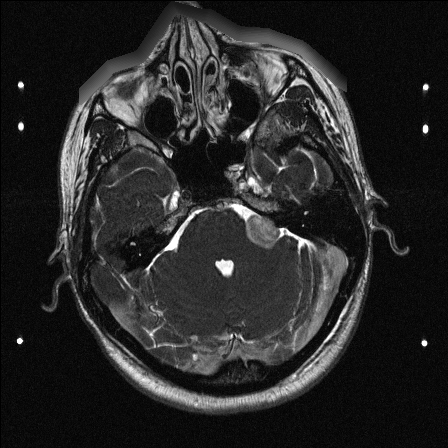
Axial MRI of the head at 1.5 T in a 42-year-old female patient, acquired for Gamma Knife radiosurgery planning. The patient's right is on the left of the image.
Slice 30 of 80, high-resolution T2-weighted (CISS) (1.5 mm spacing, numbered from below).
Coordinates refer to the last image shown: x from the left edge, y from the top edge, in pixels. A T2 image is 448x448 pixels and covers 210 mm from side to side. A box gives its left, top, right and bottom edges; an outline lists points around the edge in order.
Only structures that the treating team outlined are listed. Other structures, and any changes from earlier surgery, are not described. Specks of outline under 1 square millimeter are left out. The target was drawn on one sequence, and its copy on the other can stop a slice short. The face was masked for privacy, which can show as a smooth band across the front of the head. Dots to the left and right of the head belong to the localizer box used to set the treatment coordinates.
On the patient's left side there is a vestibular schwannoma (acoustic neuroma): outline [244, 226], [247, 236], [250, 241], [265, 249], [270, 250], [273, 248], [279, 236], [280, 229], [275, 227], [273, 223], [260, 217], [252, 216], [249, 219]. Longest in-plane diameter 18 mm, perpendicular width 15 mm. Its signal is lower than that of CSF on this sequence.
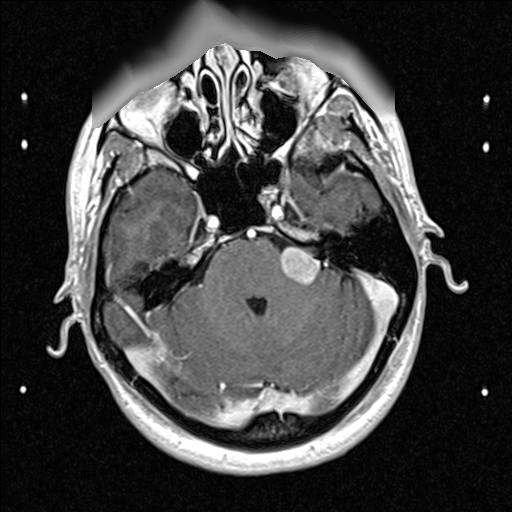
T1-weighted with contrast image at about the same level (slice 40 of 120).
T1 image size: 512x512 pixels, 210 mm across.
Tumor: outline [280, 258], [284, 250], [288, 247], [297, 248], [312, 255], [314, 259], [320, 261], [319, 269], [312, 283], [308, 285], [303, 285], [286, 275], [282, 270]. Longest in-plane diameter 18 mm, perpendicular width 15 mm. Enhancement is strong and mostly uniform.
This level passes through the upper part of the tumor, which is 15 mm tall in all.